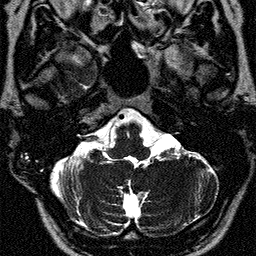
Axial MRI of the internal auditory canals at 1 T in a female patient, from routine clinical care. The patient's right is on the left of the image.
T2-weighted image, slice 7/36 from the bottom; slice spacing 0.7 mm.
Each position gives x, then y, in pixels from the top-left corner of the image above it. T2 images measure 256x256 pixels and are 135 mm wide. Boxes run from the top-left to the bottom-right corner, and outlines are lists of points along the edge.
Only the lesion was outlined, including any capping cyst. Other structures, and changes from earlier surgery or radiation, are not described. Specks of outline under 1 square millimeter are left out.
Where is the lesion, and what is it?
There is a right-sided vestibular schwannoma (acoustic neuroma), box x1=86, y1=136, x2=98, y2=142. On this slice it is 6.8 mm along its longest axis and 3.3 mm across. This is the lowest slice with a tumor outline.
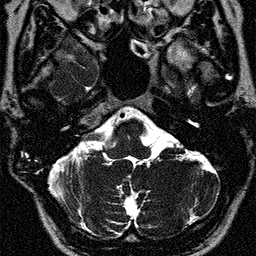
Slice 9 of 36.
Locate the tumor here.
Schwannoma, outline (x=105, y=136), (x=102, y=133), (x=91, y=134), (x=87, y=137), (x=87, y=140), (x=97, y=140), (x=97, y=141), (x=102, y=142), (x=102, y=141), (x=104, y=141). On this slice it is 9.6 mm along its longest axis and 5.3 mm across. Its signal is lower than that of CSF on this sequence.
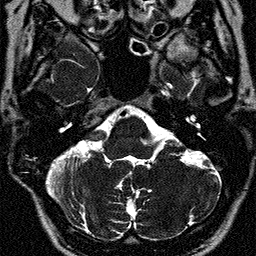
Slice 11 of 36.
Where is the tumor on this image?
Schwannoma, outline (x=106, y=132), (x=103, y=129), (x=98, y=129), (x=96, y=131), (x=92, y=131), (x=92, y=132), (x=87, y=133), (x=87, y=135), (x=85, y=137), (x=88, y=140), (x=92, y=140), (x=92, y=141), (x=96, y=142), (x=98, y=140), (x=105, y=139). On this slice it is 11 mm along its longest axis and 6.4 mm across.
These levels pass through the lower part of the tumor, which is 15 mm tall in all.